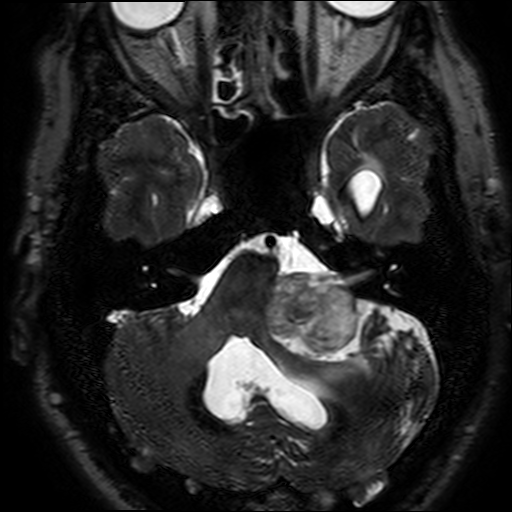
Axial MRI of the internal auditory canals at 3 T in a male patient, from routine clinical care. The patient's right is on the left of the image. The plane is angled, so extents across slices are measured along the stack.
Slice 30 of 60, thin-slice T2-weighted (0.8 mm spacing, numbered from below).
Findings:
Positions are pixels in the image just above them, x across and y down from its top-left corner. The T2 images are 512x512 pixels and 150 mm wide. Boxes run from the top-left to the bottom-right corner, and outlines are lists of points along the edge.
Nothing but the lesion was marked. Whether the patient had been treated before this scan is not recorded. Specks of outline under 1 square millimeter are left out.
Left acoustic neuroma (vestibular schwannoma): outline (290,273), (277,280), (267,298), (265,325), (280,348), (302,359), (323,360), (333,356), (354,338), (358,308), (353,292), (335,272). On this slice it is 28 mm along its longest axis and 28 mm across. It is darker than the cerebrospinal fluid.
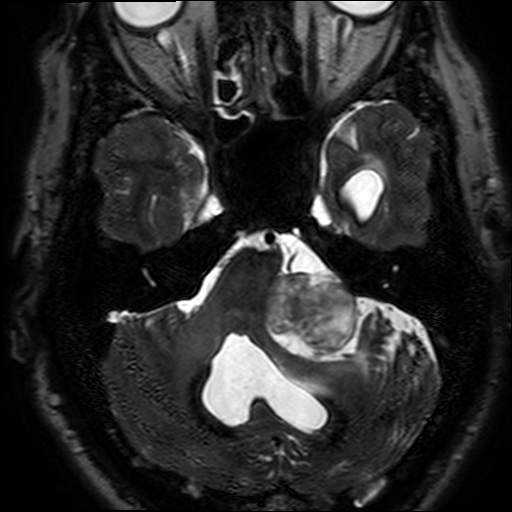
1.5 mm higher: slice 32/60.
Tumor: outline (270,283), (264,326), (275,343), (291,355), (322,359), (334,355), (355,337), (355,300), (343,283), (332,277), (305,273), (281,274). On this slice it is 30 mm along its longest axis and 26 mm across.
IMPRESSION:
These levels pass through the middle part of the tumor, which is 33 mm tall in all.